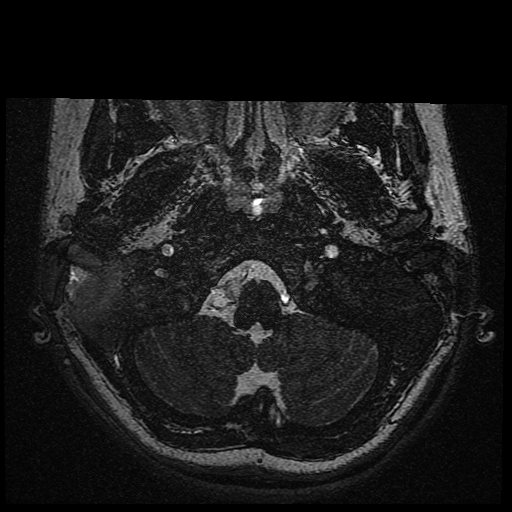
Axial 1.5 T MRI through the temporal bones and posterior fossa of a female patient; standard radiological display.
High-resolution T2-weighted (FIESTA) image, slice 7/96 from the bottom; slice spacing 0.4 mm.
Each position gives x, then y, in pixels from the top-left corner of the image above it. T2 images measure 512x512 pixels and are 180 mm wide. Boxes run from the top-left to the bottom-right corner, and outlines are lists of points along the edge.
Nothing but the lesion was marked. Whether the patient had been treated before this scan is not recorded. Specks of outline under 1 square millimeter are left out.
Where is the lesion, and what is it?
There is a right-sided vestibular schwannoma, box {"x1": 225, "y1": 278, "x2": 241, "y2": 299}. Longest in-plane diameter 7.8 mm, perpendicular width 6.5 mm. Compared with the bright fluid it appears gray.
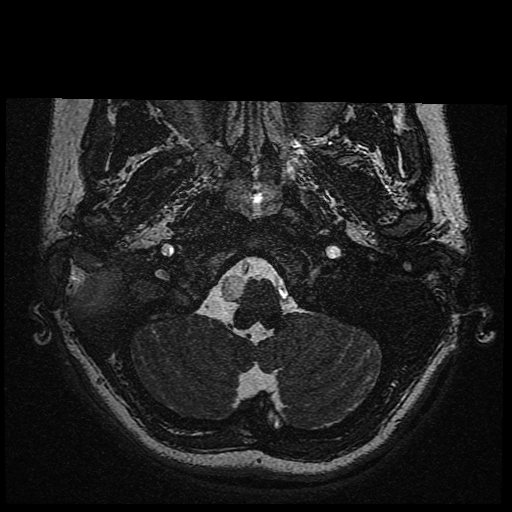
Slice 10 of 96, 1.2 mm higher.
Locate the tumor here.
The tumor on this image: box {"x1": 221, "y1": 275, "x2": 246, "y2": 304}. Longest in-plane diameter 11 mm, perpendicular width 10 mm. Compared with the bright fluid it appears gray.
These levels pass through the lower part of the tumor, which is 33 mm tall in all.